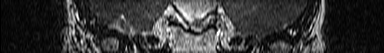
Stereotactic planning MRI (1.5 T), 57-year-old female patient, reformatted in the coronal plane from axial slices. Superior is up; the patient's left is on the viewer's right.
High-resolution T2-weighted, coronal plane 1 of 3, front to back.
Findings:
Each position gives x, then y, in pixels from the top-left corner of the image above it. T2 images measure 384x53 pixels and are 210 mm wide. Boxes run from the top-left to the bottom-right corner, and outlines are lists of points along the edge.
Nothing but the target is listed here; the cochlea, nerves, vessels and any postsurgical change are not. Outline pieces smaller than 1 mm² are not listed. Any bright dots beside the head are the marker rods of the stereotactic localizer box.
Right acoustic neuroma (vestibular schwannoma): box {"x1": 108, "y1": 16, "x2": 130, "y2": 33}. It measures 12 mm from side to side and 9.3 mm from top to bottom in this plane. It is darker than the cerebrospinal fluid.
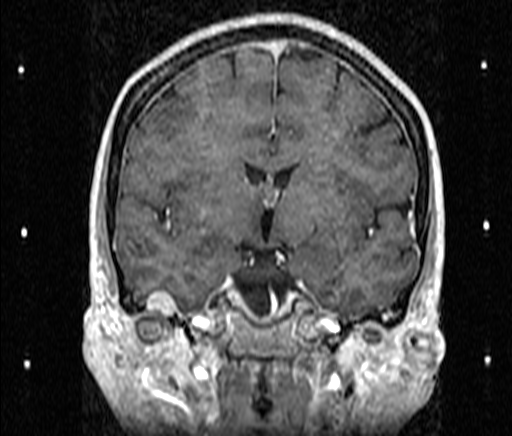
The same plane, T1-weighted with contrast.
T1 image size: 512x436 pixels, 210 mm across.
Schwannoma, box {"x1": 147, "y1": 291, "x2": 177, "y2": 313}. It measures 12 mm from side to side and 9 mm from top to bottom in this plane. Enhancement is strong and mostly uniform.
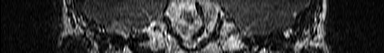
High-resolution T2-weighted, coronal plane 2 of 3, front to back.
Schwannoma, box {"x1": 106, "y1": 16, "x2": 133, "y2": 36}. It measures 15 mm from side to side and 11 mm from top to bottom in this plane. Compared with the bright fluid it appears gray.
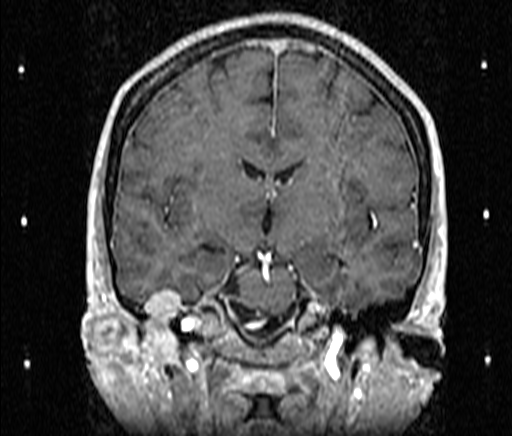
The same plane, T1-weighted with contrast.
Schwannoma, box {"x1": 144, "y1": 290, "x2": 181, "y2": 317}. It measures 15 mm from side to side and 11 mm from top to bottom in this plane. Enhancement is strong and mostly uniform.
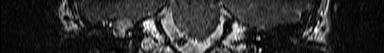
High-resolution T2-weighted, coronal plane 3 of 3, front to back.
Schwannoma, box {"x1": 113, "y1": 17, "x2": 134, "y2": 38}. It measures 11 mm from side to side and 11 mm from top to bottom in this plane. Compared with the bright fluid it appears gray.
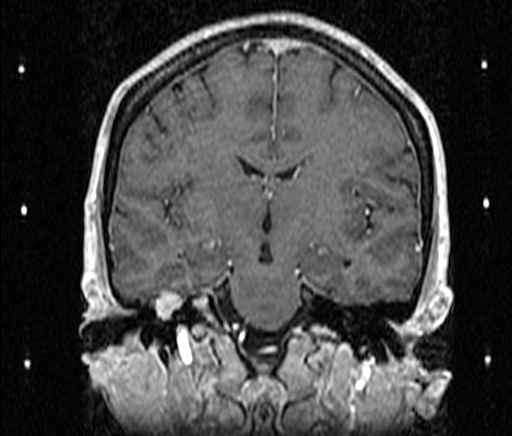
The same plane, T1-weighted with contrast.
Schwannoma, box {"x1": 154, "y1": 292, "x2": 181, "y2": 320}. It measures 11 mm from side to side and 11 mm from top to bottom in this plane.
Impression:
From the outlines on all axial T1 slices, the tumor spans 16 mm from side to side, 18 mm from front to back and 14 mm from bottom to top; its volume is 1.4 cm³.